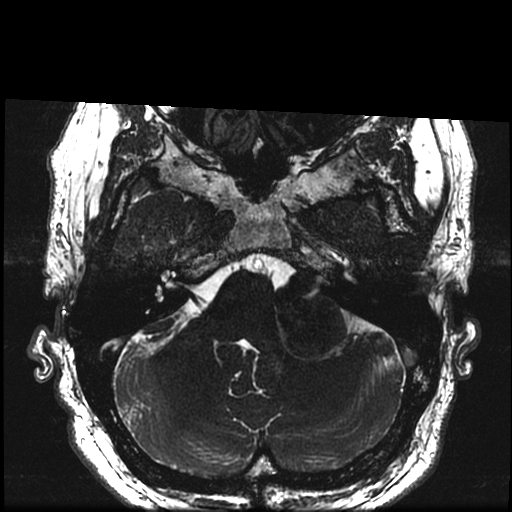
Axial MRI of the internal auditory canals at 3 T in a male patient, from routine clinical care. The patient's right is on the left of the image.
Slice 30 of 72, FIESTA (0.5 mm spacing, numbered from below).
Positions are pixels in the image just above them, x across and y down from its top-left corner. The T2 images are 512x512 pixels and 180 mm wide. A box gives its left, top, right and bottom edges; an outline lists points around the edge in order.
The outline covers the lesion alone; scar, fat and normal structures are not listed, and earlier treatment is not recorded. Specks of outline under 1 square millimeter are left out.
On the patient's left side there is a vestibular schwannoma (acoustic neuroma): outline (305,269), (299,270), (288,283), (278,288), (274,298), (286,348), (298,357), (315,358), (344,342), (347,328), (343,311), (337,302), (327,297), (306,297), (308,292), (314,290), (316,273). On this slice it is 31 mm along its longest axis and 24 mm across. Its signal is lower than that of CSF on this sequence.
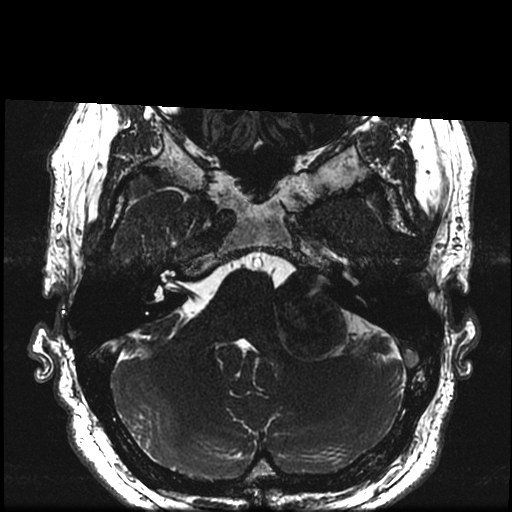
1 mm higher: slice 32/72.
Schwannoma, outline (304,269), (293,273), (277,287), (275,304), (281,333), (289,350), (296,356), (318,358), (344,342), (348,324), (338,304), (323,290), (310,294), (316,275), (313,270). On this slice it is 32 mm along its longest axis and 24 mm across. It is darker than the cerebrospinal fluid.
These levels pass through the lower part of a left vestibular schwannoma (acoustic neuroma) that spans 28 mm from bottom to top.